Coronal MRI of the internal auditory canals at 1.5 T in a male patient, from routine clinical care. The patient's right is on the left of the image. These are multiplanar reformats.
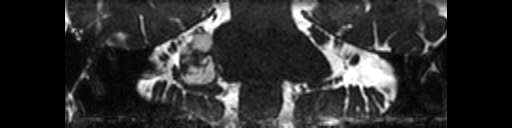
Slice 59 of 75, high-resolution T2-weighted (CISS) (0.4 mm spacing, numbered from anterior to posterior).
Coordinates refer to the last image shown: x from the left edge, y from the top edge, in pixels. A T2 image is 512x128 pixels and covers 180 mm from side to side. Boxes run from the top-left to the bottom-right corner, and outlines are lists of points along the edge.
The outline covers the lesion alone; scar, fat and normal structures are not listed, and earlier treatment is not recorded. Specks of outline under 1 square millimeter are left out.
Vestibular schwannoma on the right, box (x1=172 y1=32 x2=225 y2=86). Longest in-plane diameter 21 mm, perpendicular width 18 mm. Its signal is lower than that of CSF on this sequence.
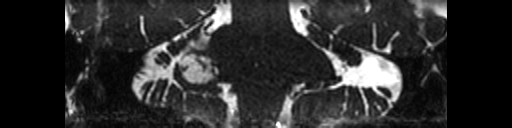
Slice 62 of 75, 1.2 mm further back.
The tumor on this image: box (x1=174 y1=39 x2=223 y2=85). Longest in-plane diameter 19 mm, perpendicular width 16 mm. Its signal is lower than that of CSF on this sequence.
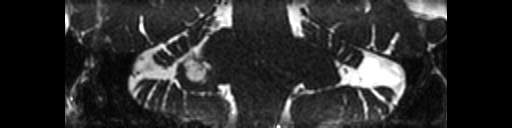
Slice 65 of 75, 1.2 mm further back.
The tumor on this image: box (x1=176 y1=53 x2=219 y2=85). Longest in-plane diameter 15 mm, perpendicular width 12 mm. Compared with the bright fluid it appears gray.
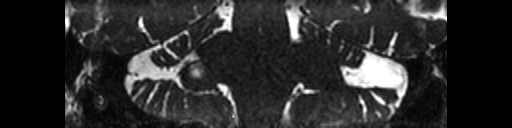
Slice 68 of 75, 1.2 mm further back.
The tumor on this image: box (x1=179 y1=63 x2=214 y2=83). Longest in-plane diameter 12 mm, perpendicular width 8.6 mm.
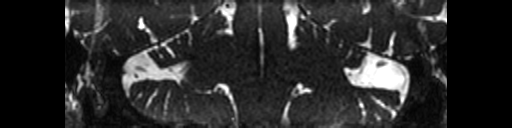
Slice 71 of 75, 1.2 mm further back.
The tumor on this image: 2 parts, box (x1=187 y1=63 x2=203 y2=77); box (x1=189 y1=78 x2=194 y2=82).
These levels pass through the back part of a right vestibular schwannoma that spans 24 mm from front to back.